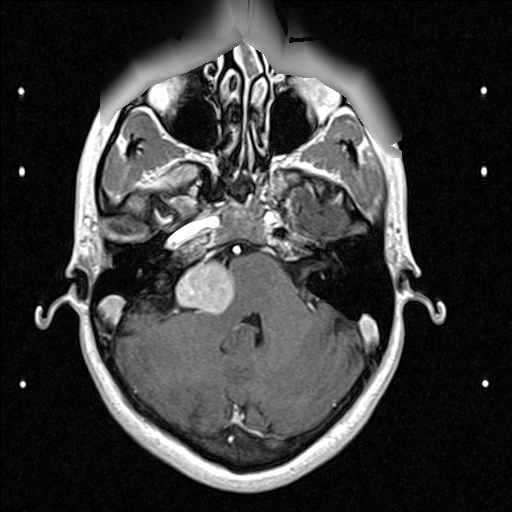
Axial MRI of the head at 1.5 T in a 35-year-old woman, acquired for Gamma Knife radiosurgery planning. The patient's right is on the left of the image.
Contrast-enhanced T1-weighted image, slice 39/120 from the bottom; slice spacing 1.5 mm.
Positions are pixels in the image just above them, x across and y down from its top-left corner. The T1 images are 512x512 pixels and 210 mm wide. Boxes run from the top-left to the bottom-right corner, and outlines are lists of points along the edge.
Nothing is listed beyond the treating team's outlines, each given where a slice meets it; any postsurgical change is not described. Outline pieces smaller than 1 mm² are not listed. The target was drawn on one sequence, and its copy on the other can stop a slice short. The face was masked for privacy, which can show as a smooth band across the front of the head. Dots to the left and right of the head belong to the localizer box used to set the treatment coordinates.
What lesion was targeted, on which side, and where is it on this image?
Vestibular schwannoma on the right, box {"left": 176, "top": 261, "right": 235, "bottom": 316}. It measures 25 x 23 mm on this slice (longest diameter and the width at right angles to it). Enhancement is strong and mostly uniform.
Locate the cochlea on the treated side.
Right cochlea: box {"left": 154, "top": 253, "right": 165, "bottom": 262}.
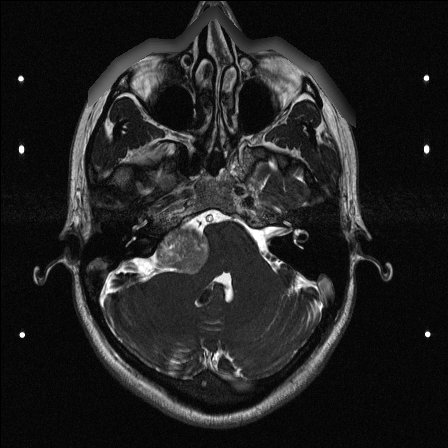
Nearly the same level, heavily T2-weighted 3D CISS, slice 26/80.
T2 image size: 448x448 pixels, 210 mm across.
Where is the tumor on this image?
Schwannoma, box {"left": 156, "top": 227, "right": 209, "bottom": 275}. It measures 26 x 23 mm on this slice (longest diameter and the width at right angles to it). It is darker than the cerebrospinal fluid.
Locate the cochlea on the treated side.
Right cochlea: box {"left": 138, "top": 219, "right": 147, "bottom": 228}.
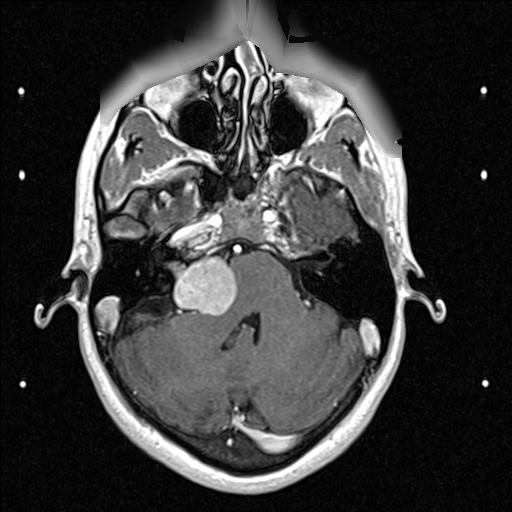
Slice 40 of 120, contrast-enhanced T1-weighted.
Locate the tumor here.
Schwannoma, box {"left": 170, "top": 257, "right": 237, "bottom": 316}. It measures 30 x 26 mm on this slice (longest diameter and the width at right angles to it). Enhancement is strong and mostly uniform.
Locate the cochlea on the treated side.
Right cochlea: box {"left": 153, "top": 250, "right": 166, "bottom": 259}.
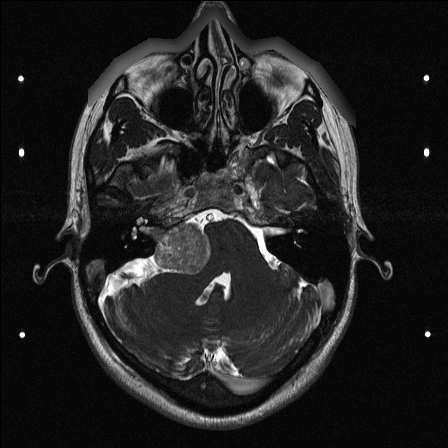
Nearly the same level, heavily T2-weighted 3D CISS, slice 27/80.
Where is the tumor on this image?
Schwannoma, box {"left": 151, "top": 223, "right": 210, "bottom": 275}. It measures 30 x 27 mm on this slice (longest diameter and the width at right angles to it). It is darker than the cerebrospinal fluid.
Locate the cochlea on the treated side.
Right cochlea: box {"left": 136, "top": 217, "right": 148, "bottom": 225}.
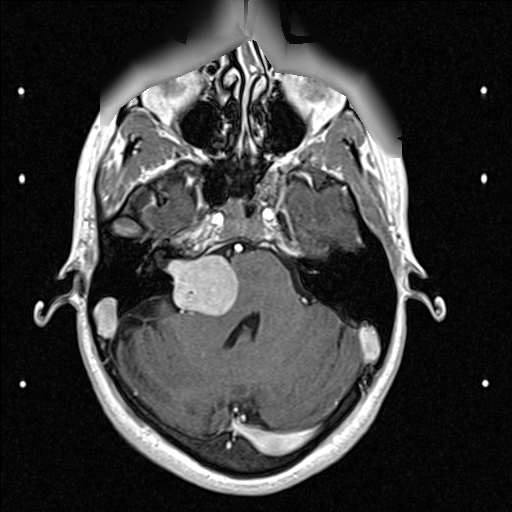
Slice 41 of 120, contrast-enhanced T1-weighted.
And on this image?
Schwannoma, box {"left": 167, "top": 255, "right": 240, "bottom": 316}. It measures 32 x 28 mm on this slice (longest diameter and the width at right angles to it).
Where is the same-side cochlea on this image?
Right cochlea: box {"left": 153, "top": 250, "right": 166, "bottom": 259}.
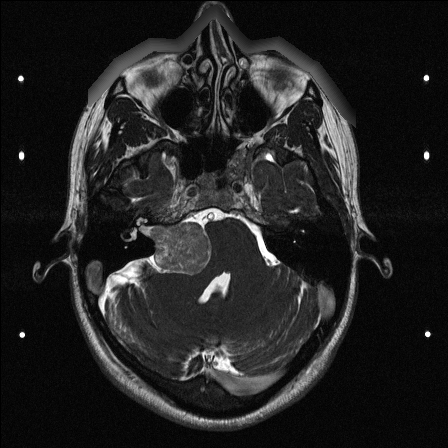
Nearly the same level, heavily T2-weighted 3D CISS, slice 28/80.
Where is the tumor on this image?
Schwannoma, box {"left": 148, "top": 222, "right": 212, "bottom": 276}. It measures 32 x 28 mm on this slice (longest diameter and the width at right angles to it).
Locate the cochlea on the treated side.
Right cochlea: box {"left": 136, "top": 217, "right": 148, "bottom": 226}.
These levels pass through the lower part of the tumor, which is 21 mm tall in all.
The shortest distance from the tumor to the cochlea, over all slices, is 3.4 mm.